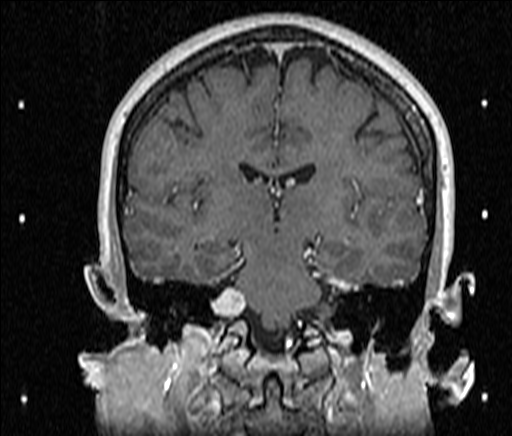
Stereotactic planning MRI (1.5 T), 50-year-old female patient, reformatted in the coronal plane from axial slices. Superior is up; the patient's left is on the viewer's right.
Contrast-enhanced T1-weighted 3D gradient-echo, coronal plane.
Findings:
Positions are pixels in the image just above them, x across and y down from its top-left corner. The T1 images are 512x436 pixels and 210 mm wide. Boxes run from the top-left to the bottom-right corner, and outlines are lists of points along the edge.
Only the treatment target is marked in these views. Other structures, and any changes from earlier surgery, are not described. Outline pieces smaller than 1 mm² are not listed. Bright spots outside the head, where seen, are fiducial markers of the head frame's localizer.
Right acoustic neuroma (vestibular schwannoma): box [211, 288, 246, 317]. It measures 14 mm from side to side and 12 mm from top to bottom in this plane. The lesion enhances fairly homogeneously.
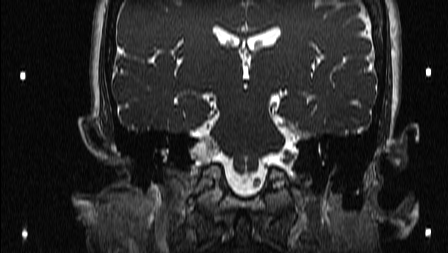
Thin-slice T2-weighted CISS, same coronal plane.
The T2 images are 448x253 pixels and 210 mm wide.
The tumor on this image: box [189, 136, 219, 162]. It measures 14 mm from side to side and 12 mm from top to bottom in this plane.
Summary:
From the outlines on all axial T1 slices, the tumor spans 19 mm from side to side, 14 mm from front to back and 12 mm from bottom to top; its volume is 1.2 cm³.